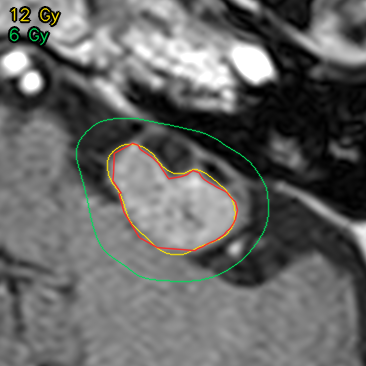
Radiosurgery plan review: outlines and dose lines on magnified axial MRI, field 50 mm wide, radiological orientation. 69-year-old male patient.
Lower level, contrast-enhanced T1-weighted 3D gradient-echo.
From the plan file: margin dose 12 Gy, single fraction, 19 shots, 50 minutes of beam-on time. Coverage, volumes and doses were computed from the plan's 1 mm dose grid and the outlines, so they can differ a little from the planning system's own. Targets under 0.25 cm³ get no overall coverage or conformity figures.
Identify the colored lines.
Red: the target, a left acoustic neuroma (vestibular schwannoma). Yellow: the 12 Gy prescription isodose line. Green: the 6 Gy line, half the prescription. On this slice about 98% of the target is inside the prescription isodose.
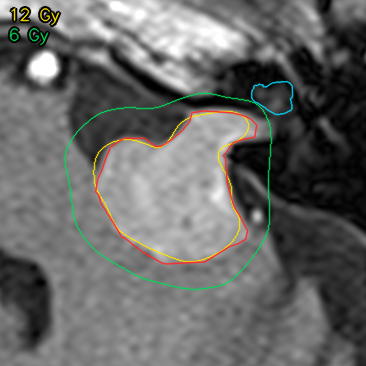
Contrast-enhanced T1-weighted 3D gradient-echo, largest cross-section of the target.
The cyan line outlines the left cochlea. On this slice about 94% of the target is inside the prescription isodose. The cochlea lies outside the 6 Gy line on this slice.
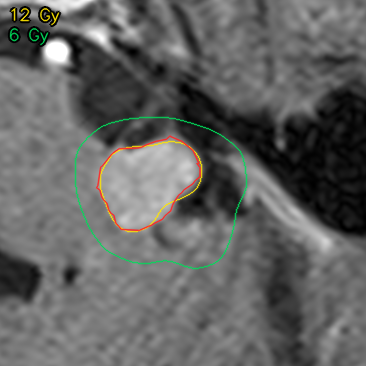
Upper level, contrast-enhanced T1-weighted 3D gradient-echo.
On this slice about 95% of the target is inside the prescription isodose.
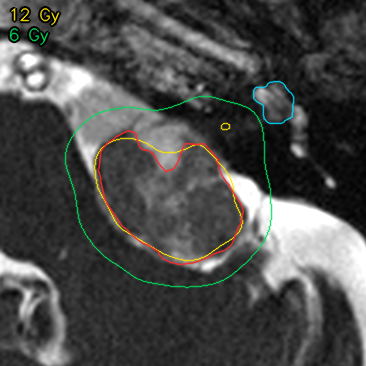
Cochlear level, high-resolution T2-weighted (CISS).
On this slice about 96% of the target is inside the prescription isodose. The cochlea lies outside the 6 Gy line on this slice.
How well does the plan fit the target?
The 12 Gy line is the 50% isodose (maximum about 24 Gy). It encloses 3.3 cm³ and covers about 93% of the 3.3 cm³ target, with selectivity near 0.93, a Paddick index near 0.86 and a gradient index near 2.8.
Over all its slices, the cochlea receives a mean dose of about 3.6 Gy and a maximum of about 5.5 Gy.